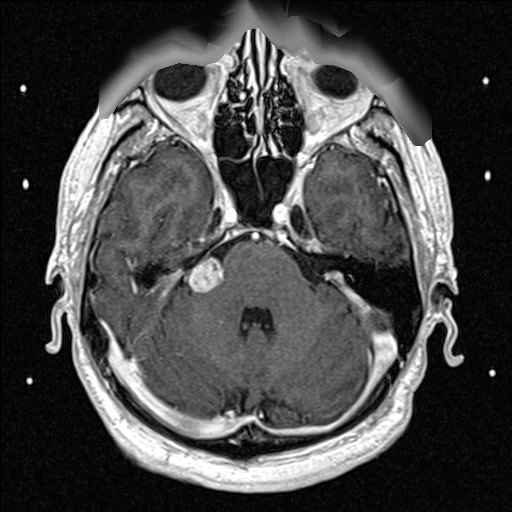
MRI through the posterior fossa, axial plane, 1.5 T. 73-year-old male patient; planning study for stereotactic radiosurgery. Anterior is up and the patient's left is on the viewer's right.
Post-gadolinium T1-weighted image, slice 40/120 from the bottom; slice spacing 1.5 mm.
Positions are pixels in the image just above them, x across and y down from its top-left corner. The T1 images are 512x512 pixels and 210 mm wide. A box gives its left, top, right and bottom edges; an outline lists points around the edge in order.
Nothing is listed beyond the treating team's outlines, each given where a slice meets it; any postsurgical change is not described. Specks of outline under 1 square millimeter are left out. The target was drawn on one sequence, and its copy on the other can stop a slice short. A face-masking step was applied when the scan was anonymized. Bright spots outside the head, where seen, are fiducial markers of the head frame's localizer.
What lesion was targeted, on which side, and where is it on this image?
Vestibular schwannoma on the right, outline (189,276), (193,268), (206,258), (216,259), (222,267), (222,282), (206,293), (194,292), (189,284). Longest in-plane diameter 16 mm, perpendicular width 13 mm. It is bright after contrast.
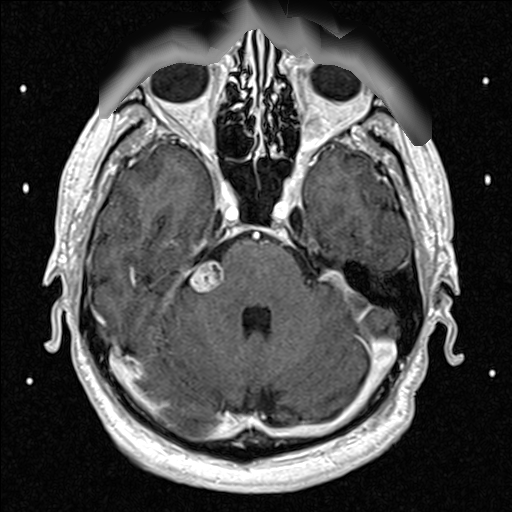
Next slice up, post-gadolinium T1-weighted (41 of 120).
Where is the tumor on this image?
Schwannoma, outline (223,269), (223,279), (220,284), (209,292), (198,292), (191,285), (190,279), (195,270), (205,263), (215,261), (219,264). Longest in-plane diameter 15 mm, perpendicular width 12 mm. It enhances unevenly, with darker areas inside.
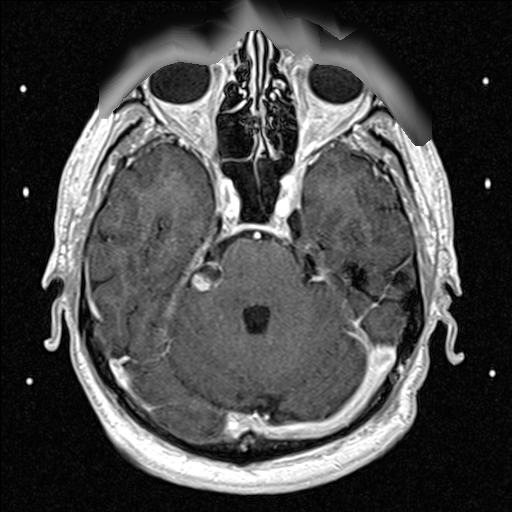
Next slice up, post-gadolinium T1-weighted (42 of 120).
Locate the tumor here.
Schwannoma, outline (222,268), (222,279), (216,288), (203,291), (198,291), (194,288), (193,277), (204,264), (206,262), (214,262), (218,264). Longest in-plane diameter 14 mm, perpendicular width 11 mm. A large part of the lesion stays dark after contrast.
These levels pass through the upper part of the tumor, which is 20 mm tall in all.